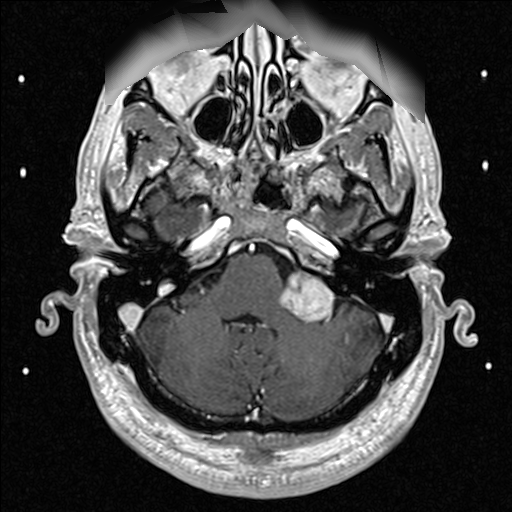
Stereotactic planning MRI (1.5 T), axial, 60-year-old man. Standard radiological display.
Contrast-enhanced T1-weighted 3D gradient-echo, slice 29 of 120 (counted upward, 1.5 mm apart).
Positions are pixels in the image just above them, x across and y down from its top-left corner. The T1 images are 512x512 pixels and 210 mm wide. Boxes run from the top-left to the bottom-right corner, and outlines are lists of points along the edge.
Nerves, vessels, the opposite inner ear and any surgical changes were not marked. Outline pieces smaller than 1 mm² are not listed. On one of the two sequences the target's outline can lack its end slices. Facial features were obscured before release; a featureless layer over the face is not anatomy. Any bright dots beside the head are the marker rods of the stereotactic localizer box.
Vestibular schwannoma (acoustic neuroma) on the left, outline (334 297), (330 315), (321 320), (309 322), (295 315), (283 306), (279 302), (281 295), (289 286), (290 277), (300 272), (309 274), (320 281). Longest in-plane diameter 23 mm, perpendicular width 21 mm. It enhances and is brighter than brain.
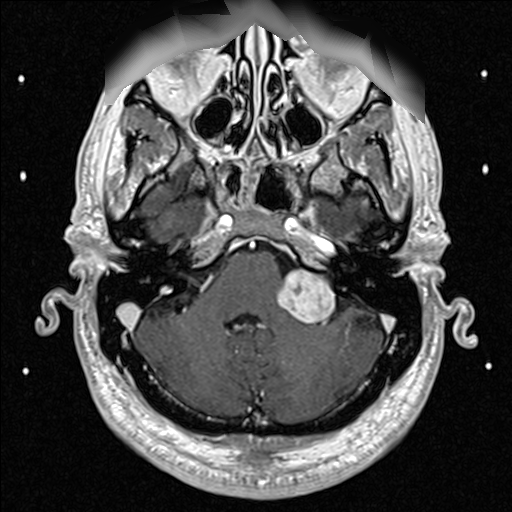
Next slice up, contrast-enhanced T1-weighted 3D gradient-echo (30 of 120).
Tumor: outline (326 320), (313 323), (305 323), (279 306), (278 293), (290 273), (304 270), (322 278), (335 295), (334 308). Longest in-plane diameter 24 mm, perpendicular width 21 mm. It enhances and is brighter than brain.
Left cochlea: box {"x1": 340, "y1": 263, "x2": 352, "y2": 272}.
These levels pass through the lower part of a left vestibular schwannoma (acoustic neuroma) that spans 27 mm from bottom to top.
At their closest over all slices, the outlines of the tumor and the cochlea are 4.6 mm apart.